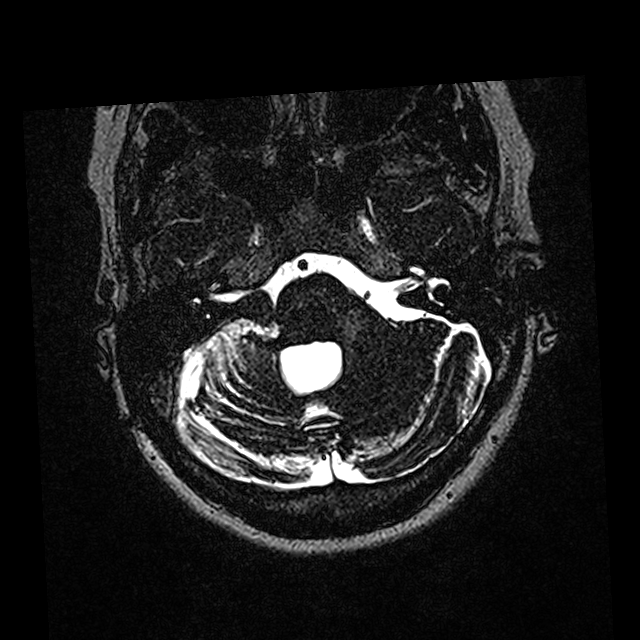
Routine MRI of the internal auditory meatuses and cerebellopontine angles, axial plane, 1.5 T, woman. The patient's left is on the viewer's right.
T2-weighted 3D SPACE, slice 36 of 72 (counted upward, 0.6 mm apart).
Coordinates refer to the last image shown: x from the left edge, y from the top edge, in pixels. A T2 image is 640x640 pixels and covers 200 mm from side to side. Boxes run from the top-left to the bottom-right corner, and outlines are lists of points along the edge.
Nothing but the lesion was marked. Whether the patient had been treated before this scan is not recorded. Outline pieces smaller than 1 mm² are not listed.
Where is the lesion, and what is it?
There is a right-sided acoustic neuroma (vestibular schwannoma), box left=233, top=290, right=274, bottom=327. On this slice it is 14 mm along its longest axis and 11 mm across. Compared with the bright fluid it appears gray.
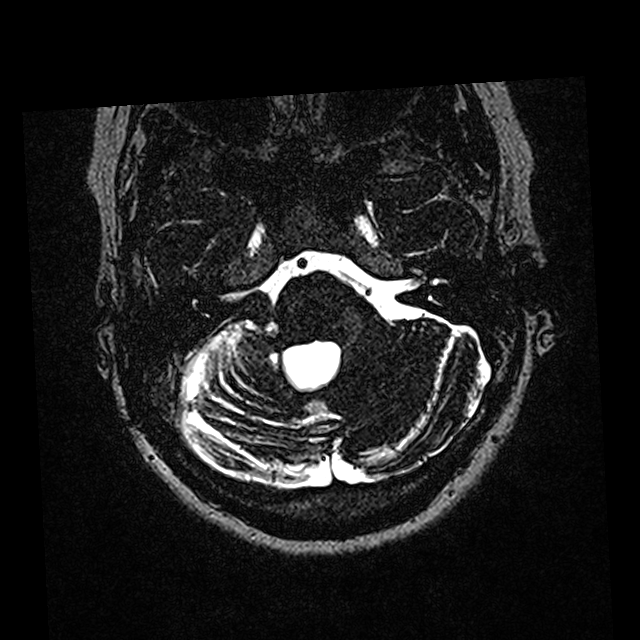
Slice 38 of 72.
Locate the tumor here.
Schwannoma, box left=236, top=291, right=272, bottom=327. On this slice it is 12 mm along its longest axis and 11 mm across.
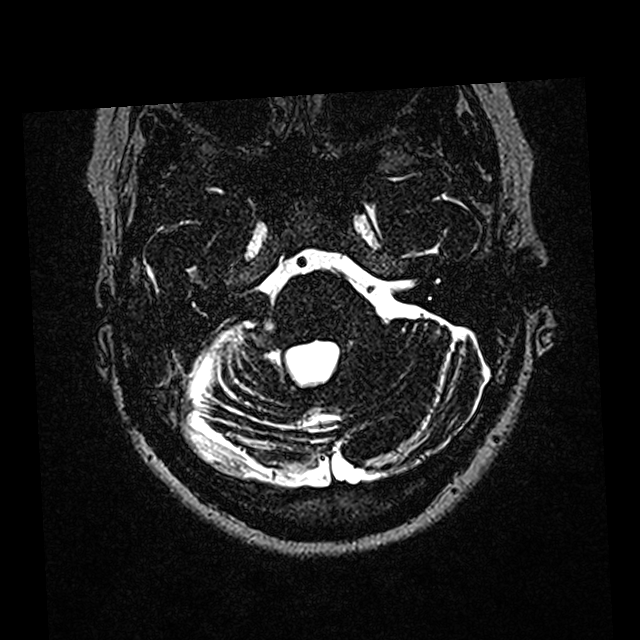
Slice 40 of 72.
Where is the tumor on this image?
Schwannoma, box left=234, top=292, right=270, bottom=322. On this slice it is 12 mm along its longest axis and 9.9 mm across. Its signal is lower than that of CSF on this sequence.
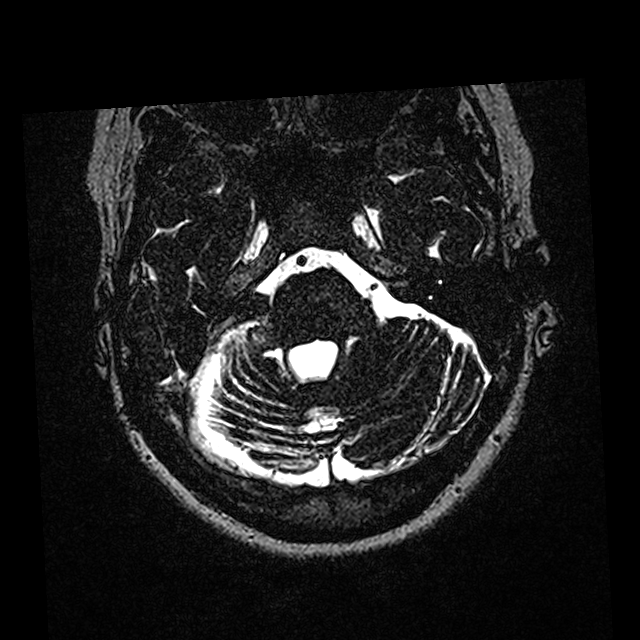
Slice 42 of 72.
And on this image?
Schwannoma, box left=240, top=292, right=270, bottom=319. On this slice it is 11 mm along its longest axis and 8.6 mm across. Compared with the bright fluid it appears gray.
These levels pass through the upper part of the tumor, which is 19 mm tall in all.